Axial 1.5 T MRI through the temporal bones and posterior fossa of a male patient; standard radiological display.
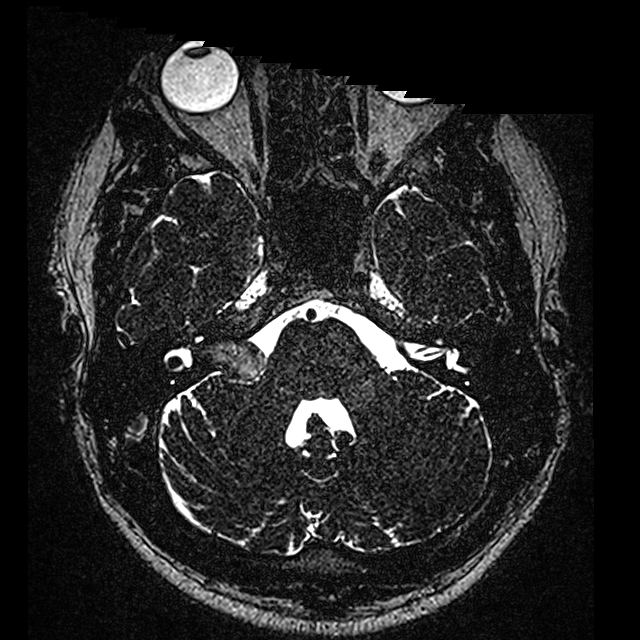
T2-weighted 3D SPACE image, slice 39/72 from the bottom; slice spacing 0.6 mm.
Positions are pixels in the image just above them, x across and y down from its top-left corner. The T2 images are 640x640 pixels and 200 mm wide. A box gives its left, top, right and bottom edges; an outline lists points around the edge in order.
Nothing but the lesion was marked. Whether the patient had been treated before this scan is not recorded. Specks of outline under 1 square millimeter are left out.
Vestibular schwannoma (acoustic neuroma) on the right, box left=202, top=340, right=266, bottom=384. Longest in-plane diameter 21 mm, perpendicular width 14 mm. It is darker than the cerebrospinal fluid.
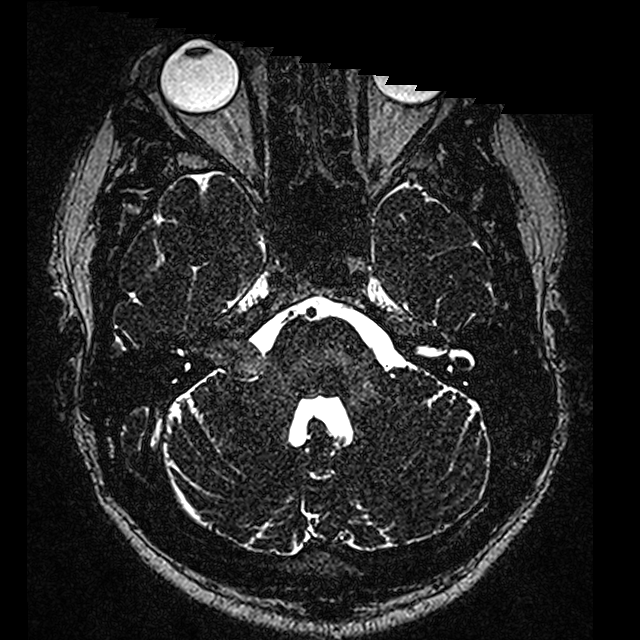
Slice 41 of 72, 1.2 mm higher.
Tumor: box left=193, top=338, right=264, bottom=380. Longest in-plane diameter 23 mm, perpendicular width 13 mm.
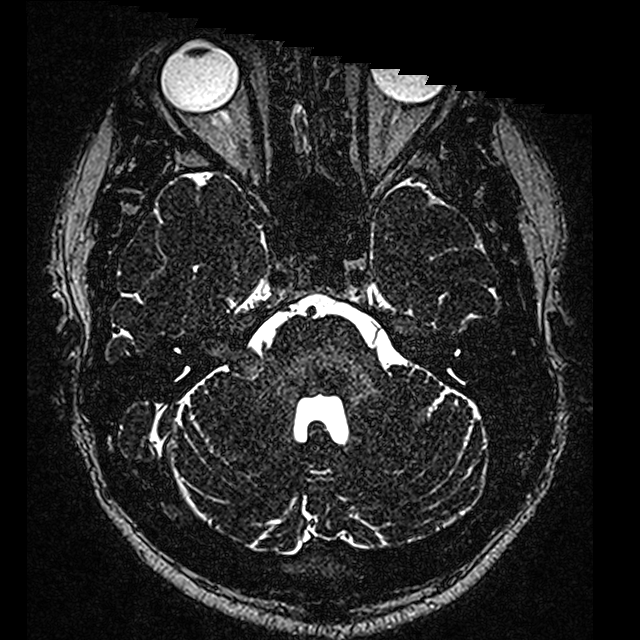
Slice 43 of 72, 1.2 mm higher.
Tumor: box left=202, top=339, right=264, bottom=379. Longest in-plane diameter 21 mm, perpendicular width 9.3 mm.
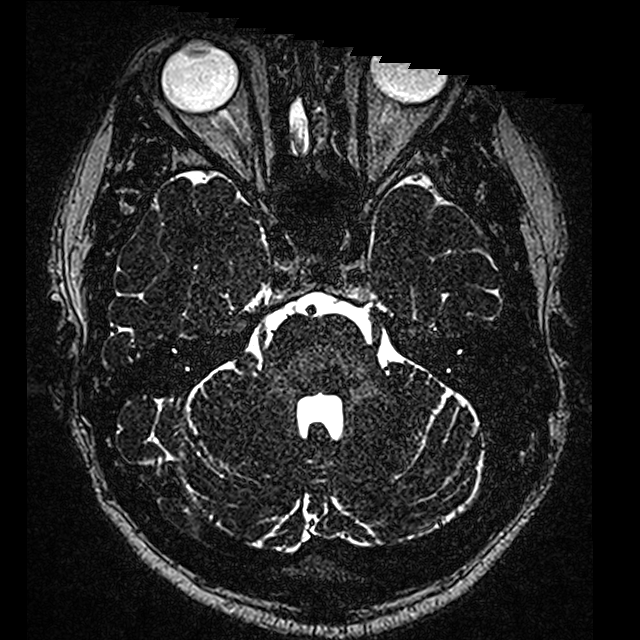
Slice 45 of 72, 1.2 mm higher.
Tumor: box left=235, top=353, right=258, bottom=371. Longest in-plane diameter 7.6 mm, perpendicular width 6.3 mm.
Right vestibular schwannoma (acoustic neuroma), 23 x 13 mm at its widest on T2, 11 mm craniocaudally; volume 1.3 cm³.